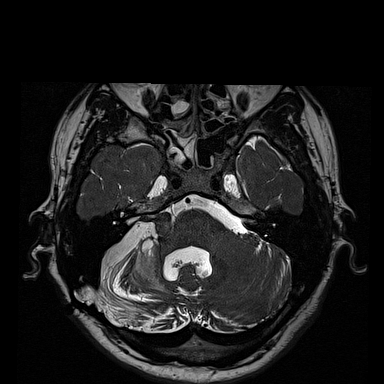
Routine clinical MRI of the inner ear region (axial, 3 T), man; right side of the patient on the left.
Slice 33 of 60, heavily T2-weighted (0.5 mm spacing, numbered from below).
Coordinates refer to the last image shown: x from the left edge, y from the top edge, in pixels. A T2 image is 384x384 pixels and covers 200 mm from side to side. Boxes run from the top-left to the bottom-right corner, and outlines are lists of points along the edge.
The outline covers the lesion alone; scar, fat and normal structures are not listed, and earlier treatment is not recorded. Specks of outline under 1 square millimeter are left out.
On the patient's right side there is a vestibular schwannoma (acoustic neuroma): outline (142 215), (139 221), (153 222), (155 224), (156 235), (159 238), (164 238), (170 232), (171 224), (172 224), (172 217), (168 211), (164 211), (159 215), (148 215), (148 214). Longest in-plane diameter 17 mm, perpendicular width 15 mm. It is darker than the cerebrospinal fluid.
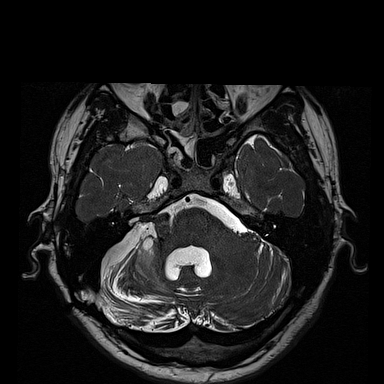
Slice 35 of 60, 1 mm higher.
The tumor on this image: outline (169 233), (169 215), (168 215), (168 213), (164 212), (162 214), (155 214), (153 216), (140 216), (139 217), (138 222), (139 221), (155 221), (155 227), (157 229), (158 236), (165 237). Longest in-plane diameter 18 mm, perpendicular width 13 mm.
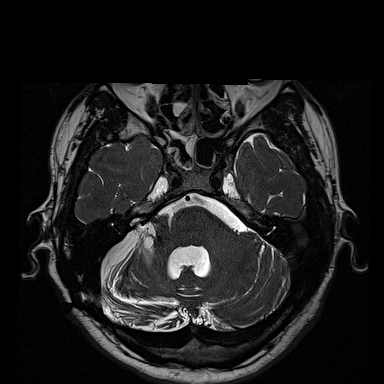
Slice 37 of 60, 1 mm higher.
The tumor on this image: outline (152 216), (151 217), (151 223), (154 224), (154 231), (157 232), (157 236), (159 238), (167 238), (170 235), (168 214), (167 213), (162 213), (160 215). Longest in-plane diameter 14 mm, perpendicular width 11 mm.
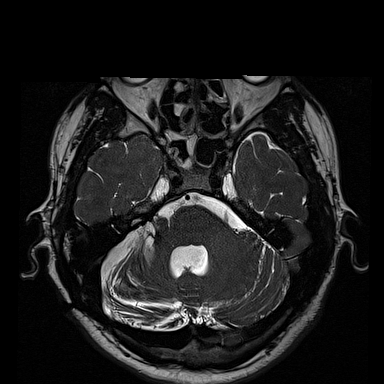
Slice 39 of 60, 1 mm higher.
The tumor on this image: outline (153 217), (152 222), (153 222), (153 224), (155 224), (155 228), (156 228), (158 234), (160 234), (162 236), (167 235), (168 229), (169 229), (169 224), (168 224), (167 218), (165 218), (165 217), (160 218), (157 216). Longest in-plane diameter 12 mm, perpendicular width 8.7 mm. Its signal is lower than that of CSF on this sequence.
These levels pass through the upper part of the tumor, which is 14 mm tall in all.